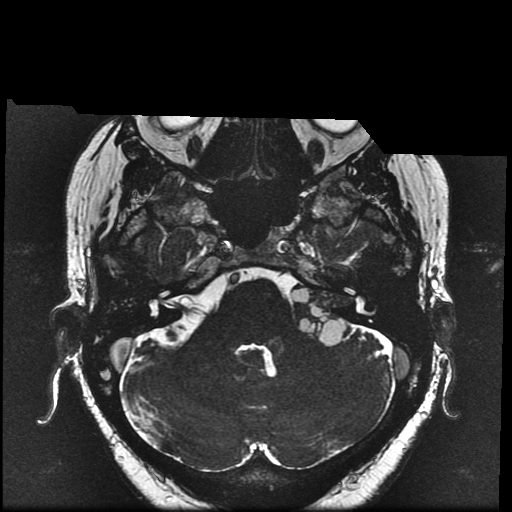
Axial MRI of the internal auditory canals at 1.5 T in a woman, from routine clinical care. The patient's right is on the left of the image.
High-resolution T2-weighted (FIESTA), slice 28 of 64 (counted upward, 0.5 mm apart).
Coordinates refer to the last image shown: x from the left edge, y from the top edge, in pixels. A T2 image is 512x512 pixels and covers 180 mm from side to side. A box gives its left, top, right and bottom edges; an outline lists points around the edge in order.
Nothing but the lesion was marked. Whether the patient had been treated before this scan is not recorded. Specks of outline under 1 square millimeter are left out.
Vestibular schwannoma on the left, box (x1=291 y1=284 x2=355 y2=348). On this slice it is 26 mm along its longest axis and 22 mm across.
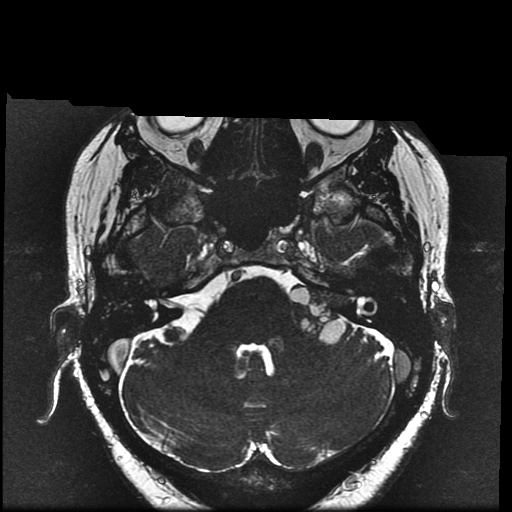
Slice 30 of 64, 1 mm higher.
Tumor: box (x1=291 y1=284 x2=355 y2=347). On this slice it is 27 mm along its longest axis and 22 mm across.
These levels pass through the middle part of the tumor, which is 23 mm tall in all.